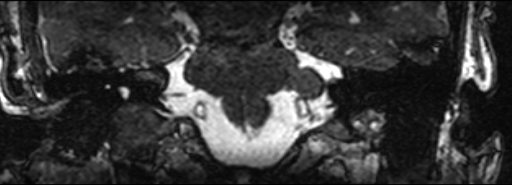
Routine MRI of the internal auditory meatuses and cerebellopontine angles, coronal plane, 1.5 T, female patient. The patient's left is on the viewer's right. The plane is angled, so extents across slices are measured along the stack. The slices were reformatted from a 3D acquisition.
Thin-slice T2-weighted, slice 26 of 38 (counted from the front, 0.8 mm apart).
FINDINGS:
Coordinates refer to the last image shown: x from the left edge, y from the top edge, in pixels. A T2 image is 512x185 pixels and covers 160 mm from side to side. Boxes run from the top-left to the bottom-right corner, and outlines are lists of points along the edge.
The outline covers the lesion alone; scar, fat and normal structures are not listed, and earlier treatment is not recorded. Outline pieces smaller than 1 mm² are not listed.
Left vestibular schwannoma (acoustic neuroma): box {"x1": 290, "y1": 67, "x2": 325, "y2": 99}. On this slice it is 12 mm along its longest axis and 9.6 mm across. Compared with the bright fluid it appears gray.
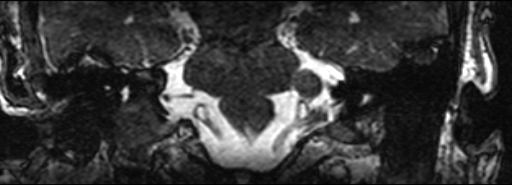
Slice 27 of 38, 0.8 mm further back.
Tumor: box {"x1": 291, "y1": 70, "x2": 323, "y2": 98}. On this slice it is 10 mm along its longest axis and 8.3 mm across.
Summary:
These levels pass through the back part of the tumor, which measures 16 mm from front to back in all.